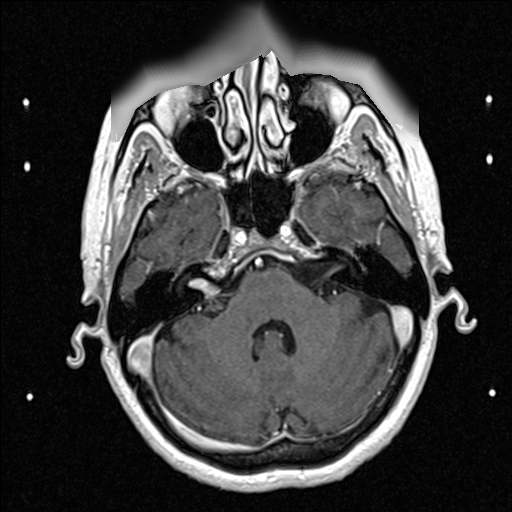
65-year-old woman. Axial 1.5 T MRI through the skull base and posterior fossa, done to plan Gamma Knife treatment; right side of the patient on the left.
Contrast-enhanced T1-weighted image, slice 39/120 from the bottom; slice spacing 1.5 mm.
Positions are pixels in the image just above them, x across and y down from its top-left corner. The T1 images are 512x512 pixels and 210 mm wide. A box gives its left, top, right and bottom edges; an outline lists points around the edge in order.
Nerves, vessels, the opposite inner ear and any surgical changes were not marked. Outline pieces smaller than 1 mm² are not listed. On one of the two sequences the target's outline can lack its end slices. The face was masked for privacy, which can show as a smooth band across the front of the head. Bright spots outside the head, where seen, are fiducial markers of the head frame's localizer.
There is a right-sided acoustic neuroma (vestibular schwannoma), outline (219 292), (212 296), (206 296), (206 293), (201 290), (189 286), (189 283), (190 281), (196 279), (204 279), (216 288). It measures 13 x 6.3 mm on this slice (longest diameter and the width at right angles to it). Enhancement is strong and mostly uniform.
Right cochlea: box {"x1": 181, "y1": 271, "x2": 193, "y2": 280}.
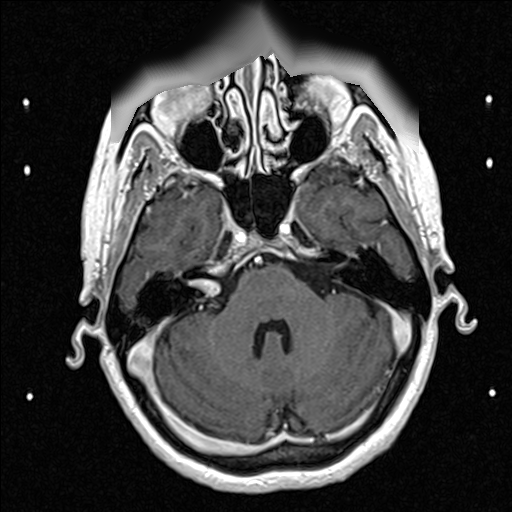
Contrast-enhanced T1-weighted, one slice higher (40/120).
Tumor: outline (220 291), (213 297), (206 294), (206 292), (199 287), (190 285), (188 284), (189 281), (201 279), (211 280), (219 284), (220 288). It measures 13 x 6.2 mm on this slice (longest diameter and the width at right angles to it). Enhancement is strong and mostly uniform.
Right cochlea: box {"x1": 185, "y1": 274, "x2": 189, "y2": 277}.
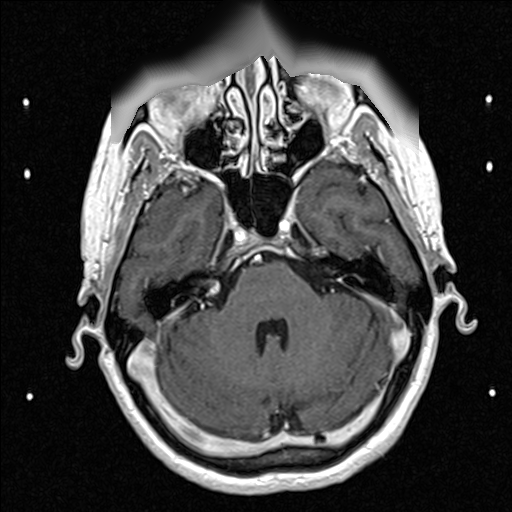
Contrast-enhanced T1-weighted, one slice higher (41/120).
Tumor: box {"x1": 209, "y1": 284, "x2": 220, "y2": 295}. It measures 5.5 x 3.3 mm on this slice (longest diameter and the width at right angles to it). It is bright after contrast. This is the highest slice with a tumor outline.
The tumor is at its widest on T1 slice 40: 13 x 6.2 mm. Over all slices it is 6 mm tall, with a volume of 0.19 cm³.
At their closest over all slices, the outlines of the tumor and the cochlea are 1.5 mm apart.